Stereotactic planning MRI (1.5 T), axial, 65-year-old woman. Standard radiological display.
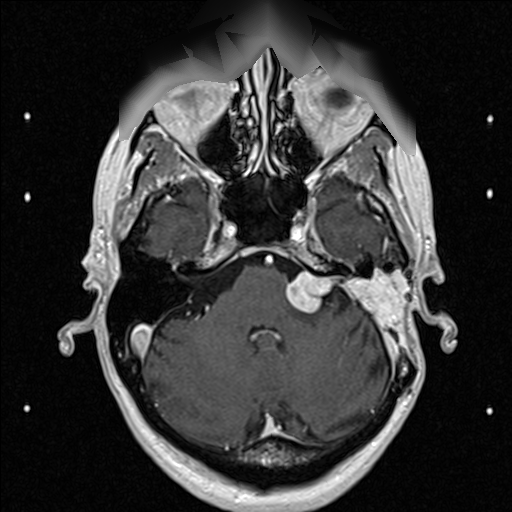
Contrast-enhanced T1-weighted 3D gradient-echo image, slice 38/120 from the bottom; slice spacing 1.5 mm.
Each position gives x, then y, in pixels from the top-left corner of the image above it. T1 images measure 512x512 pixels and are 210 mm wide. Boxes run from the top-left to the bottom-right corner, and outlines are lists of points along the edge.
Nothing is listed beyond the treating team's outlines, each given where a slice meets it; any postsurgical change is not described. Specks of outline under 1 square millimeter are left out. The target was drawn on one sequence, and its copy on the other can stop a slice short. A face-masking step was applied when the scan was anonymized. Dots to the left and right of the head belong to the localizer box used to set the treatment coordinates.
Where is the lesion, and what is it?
Vestibular schwannoma on the left, box {"left": 285, "top": 271, "right": 333, "bottom": 313}. On this slice it is 20 mm along its longest axis and 18 mm across. The lesion enhances.
This level passes through the middle part of a left vestibular schwannoma that spans 24 mm from bottom to top.